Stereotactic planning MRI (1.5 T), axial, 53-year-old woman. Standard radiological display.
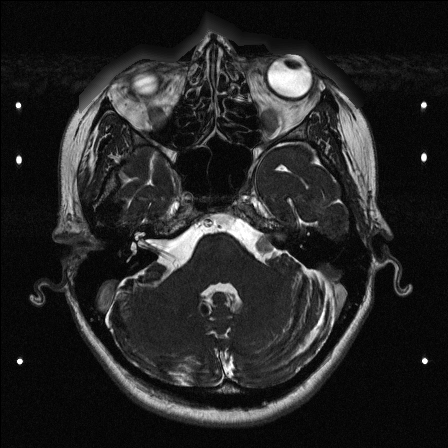
Thin-slice T2-weighted CISS, slice 27 of 80 (counted upward, 1.5 mm apart).
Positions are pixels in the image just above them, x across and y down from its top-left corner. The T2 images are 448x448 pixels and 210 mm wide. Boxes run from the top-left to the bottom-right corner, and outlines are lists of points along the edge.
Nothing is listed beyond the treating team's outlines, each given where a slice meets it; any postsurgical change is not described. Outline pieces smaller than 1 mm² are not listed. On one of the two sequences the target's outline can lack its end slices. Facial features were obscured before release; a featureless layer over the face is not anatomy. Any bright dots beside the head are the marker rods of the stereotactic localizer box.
There is a left-sided vestibular schwannoma (acoustic neuroma), outline [277,245], [275,246], [273,250], [267,253], [259,252], [256,246], [257,242], [265,236], [269,237]. It measures 9.7 x 8.1 mm on this slice (longest diameter and the width at right angles to it). Compared with the bright fluid it appears gray.
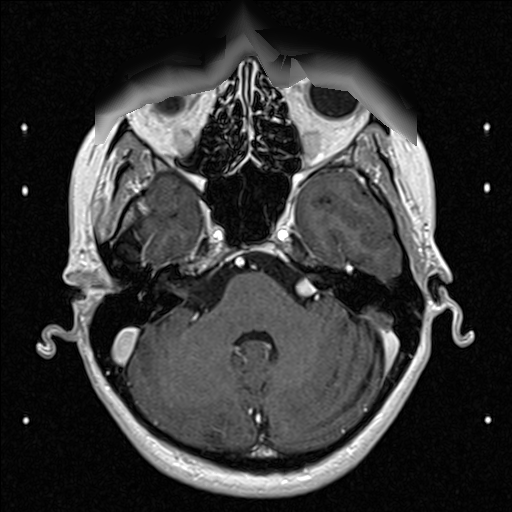
The matching post-gadolinium T1-weighted slice (34 of 120).
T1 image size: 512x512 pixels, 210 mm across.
Schwannoma, outline [296,289], [297,284], [304,278], [308,279], [317,290], [317,292], [309,296], [300,295]. It measures 8.7 x 7.3 mm on this slice (longest diameter and the width at right angles to it). It enhances strongly and fairly evenly.
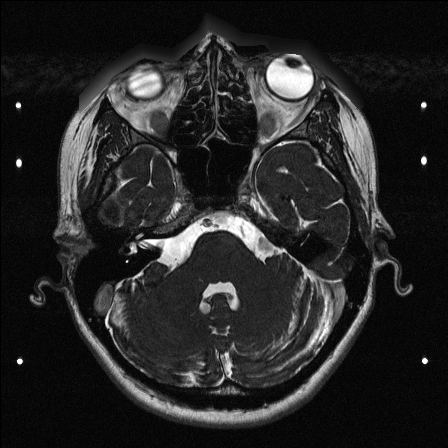
Next slice up, thin-slice T2-weighted CISS (28 of 80).
Schwannoma, box {"left": 260, "top": 238, "right": 273, "bottom": 250}. It measures 6.2 x 5.8 mm on this slice (longest diameter and the width at right angles to it).
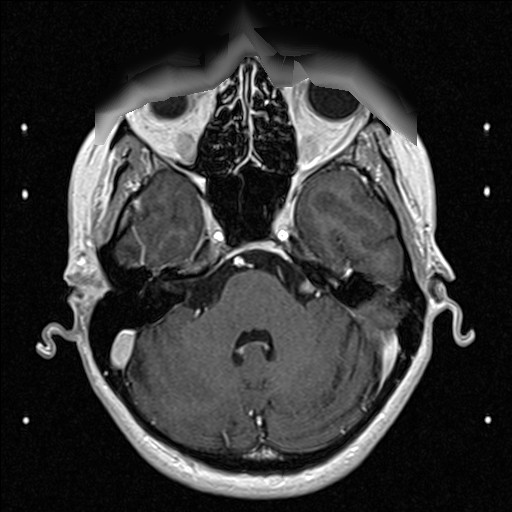
The matching post-gadolinium T1-weighted slice (35 of 120).
Schwannoma, box {"left": 301, "top": 280, "right": 315, "bottom": 293}. It measures 5.8 x 5.3 mm on this slice (longest diameter and the width at right angles to it). It is bright after contrast. This is the highest slice with a tumor outline.
These levels pass through the upper part of a left vestibular schwannoma (acoustic neuroma) that spans 12 mm from bottom to top.